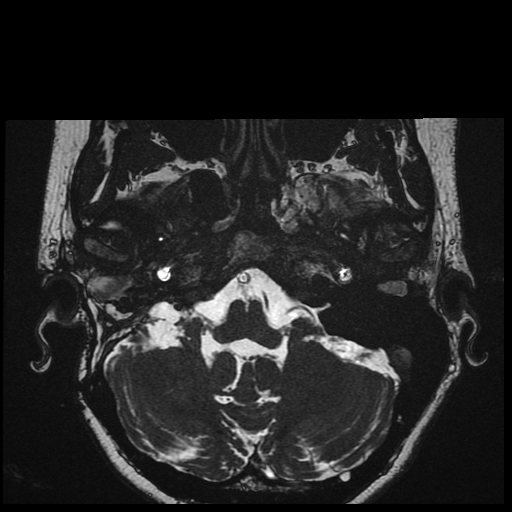
Axial 1.5 T MRI through the temporal bones and posterior fossa of a woman; standard radiological display.
High-resolution T2-weighted (FIESTA), slice 18 of 68 (counted upward, 0.5 mm apart).
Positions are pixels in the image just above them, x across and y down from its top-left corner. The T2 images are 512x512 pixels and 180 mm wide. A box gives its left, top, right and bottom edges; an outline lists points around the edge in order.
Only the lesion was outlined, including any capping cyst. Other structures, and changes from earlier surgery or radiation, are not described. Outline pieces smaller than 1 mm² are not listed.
Vestibular schwannoma on the right, box {"left": 207, "top": 294, "right": 214, "bottom": 300}. On this slice it is 2.7 mm along its longest axis and 2.2 mm across. This slice clips the lower edge of the tumor.
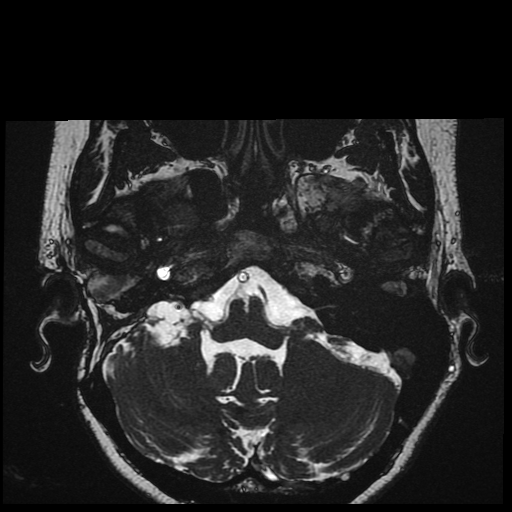
Slice 20 of 68.
The tumor on this image: box {"left": 203, "top": 295, "right": 212, "bottom": 301}. On this slice it is 3.6 mm along its longest axis and 2.2 mm across.
These levels pass through the lower part of the tumor, which is 10 mm tall in all.